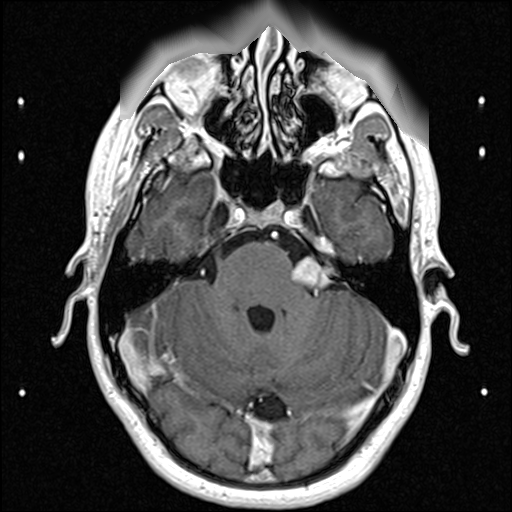
MRI through the posterior fossa, axial plane, 1.5 T. 36-year-old man; planning study for stereotactic radiosurgery. Anterior is up and the patient's left is on the viewer's right.
T1-weighted with contrast image, slice 37/120 from the bottom; slice spacing 1.5 mm.
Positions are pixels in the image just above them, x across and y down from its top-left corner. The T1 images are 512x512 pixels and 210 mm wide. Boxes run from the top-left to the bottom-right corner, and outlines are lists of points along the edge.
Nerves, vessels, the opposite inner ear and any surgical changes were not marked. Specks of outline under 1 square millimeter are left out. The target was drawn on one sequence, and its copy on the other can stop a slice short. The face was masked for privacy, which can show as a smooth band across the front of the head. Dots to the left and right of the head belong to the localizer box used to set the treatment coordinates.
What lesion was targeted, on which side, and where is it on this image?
Acoustic neuroma (vestibular schwannoma) on the left, outline [323,289], [315,290], [292,279], [292,271], [300,262], [306,257], [312,258], [321,267], [333,269], [334,271], [328,278], [331,281]. On this slice it is 18 mm along its longest axis and 14 mm across. The lesion enhances.
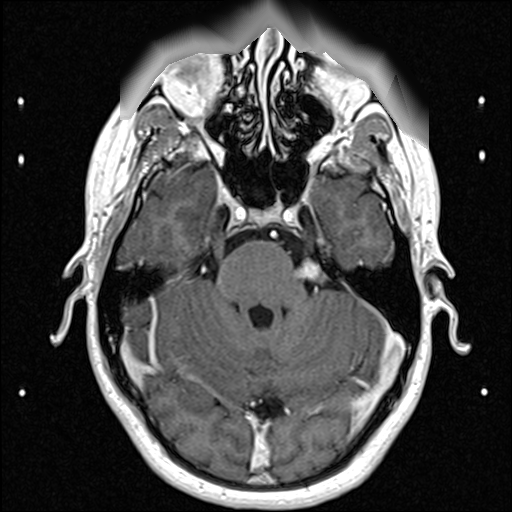
Slice 38 of 120, T1-weighted with contrast.
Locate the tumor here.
Tumor: outline [323,281], [318,282], [297,277], [295,275], [296,272], [302,263], [305,261], [311,261], [319,266], [324,276]. On this slice it is 12 mm along its longest axis and 8 mm across.
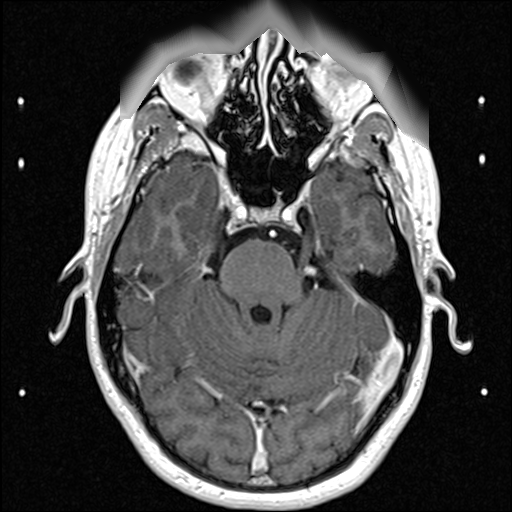
Slice 39 of 120, T1-weighted with contrast.
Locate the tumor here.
Tumor: box {"left": 304, "top": 266, "right": 316, "bottom": 275}. On this slice it is 4.8 mm along its longest axis and 3.4 mm across. It is bright after contrast. This is the highest slice with a tumor outline.
These levels pass through the upper part of the tumor, which is 16 mm tall in all.